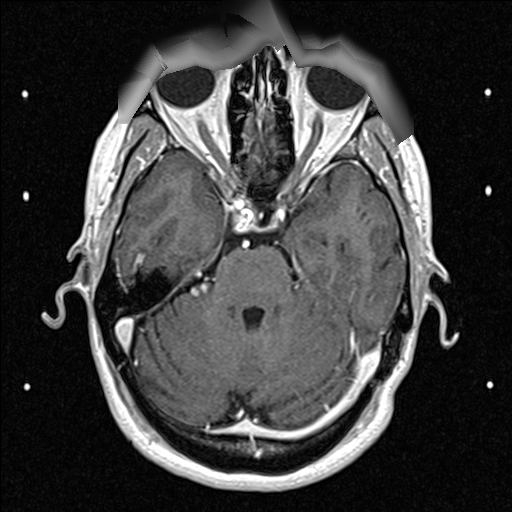
59-year-old woman. Axial 1.5 T MRI through the skull base and posterior fossa, done to plan Gamma Knife treatment; right side of the patient on the left.
Contrast-enhanced T1-weighted 3D gradient-echo image, slice 49/120 from the bottom; slice spacing 1.5 mm.
Findings:
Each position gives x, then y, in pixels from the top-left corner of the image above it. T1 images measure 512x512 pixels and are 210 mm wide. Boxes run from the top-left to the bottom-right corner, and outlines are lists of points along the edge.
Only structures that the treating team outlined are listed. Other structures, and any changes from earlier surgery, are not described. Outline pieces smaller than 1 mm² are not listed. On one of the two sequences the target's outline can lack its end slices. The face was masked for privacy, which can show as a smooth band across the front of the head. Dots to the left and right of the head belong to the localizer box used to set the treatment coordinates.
There is a right-sided vestibular schwannoma (acoustic neuroma), 2 parts, box {"x1": 200, "y1": 283, "x2": 208, "y2": 293}; box {"x1": 190, "y1": 287, "x2": 199, "y2": 296}. It is bright after contrast.
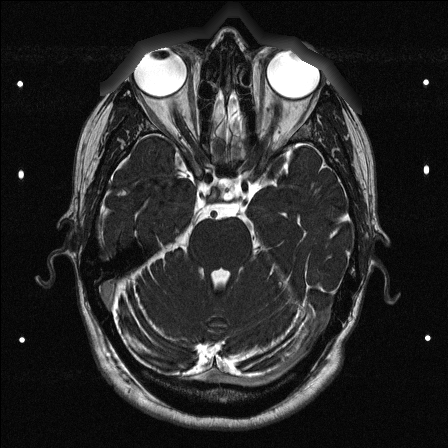
Heavily T2-weighted 3D CISS image at about the same level (slice 44 of 80).
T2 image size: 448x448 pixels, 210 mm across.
Schwannoma, box {"x1": 174, "y1": 250, "x2": 180, "y2": 257}. It measures 3.1 x 2.7 mm on this slice (longest diameter and the width at right angles to it).
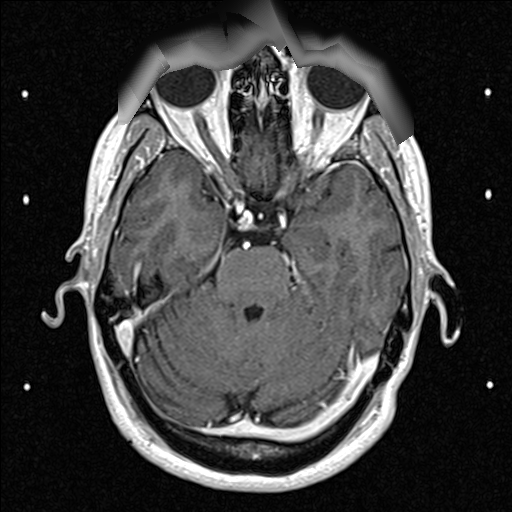
Slice 50 of 120, contrast-enhanced T1-weighted 3D gradient-echo.
Schwannoma, box {"x1": 201, "y1": 286, "x2": 206, "y2": 291}. It measures 2.2 x 1.9 mm on this slice (longest diameter and the width at right angles to it). This slice clips the upper edge of the tumor.
Summary:
These levels pass through the upper part of a right vestibular schwannoma (acoustic neuroma) that spans 18 mm from bottom to top.